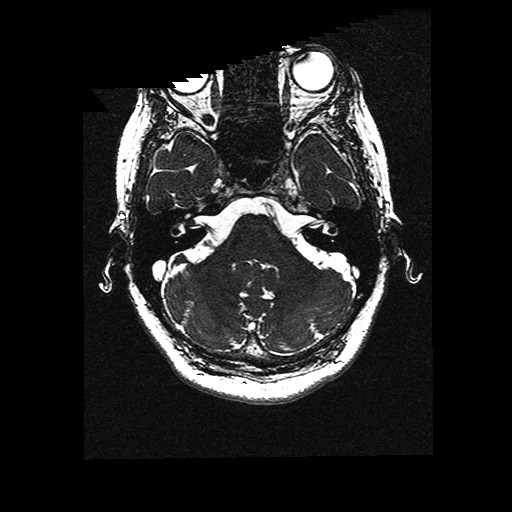
Axial MRI of the internal auditory canals at 1.5 T in a woman, from routine clinical care. The patient's right is on the left of the image.
FIESTA, slice 36 of 56 (counted upward, 0.4 mm apart).
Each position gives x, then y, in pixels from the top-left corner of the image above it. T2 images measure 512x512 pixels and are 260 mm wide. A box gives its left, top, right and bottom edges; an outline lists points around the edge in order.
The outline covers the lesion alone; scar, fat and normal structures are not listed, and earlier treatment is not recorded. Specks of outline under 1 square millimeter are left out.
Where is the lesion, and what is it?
Vestibular schwannoma on the right, box [189, 220, 196, 227]. Longest in-plane diameter 4 mm, perpendicular width 4 mm.
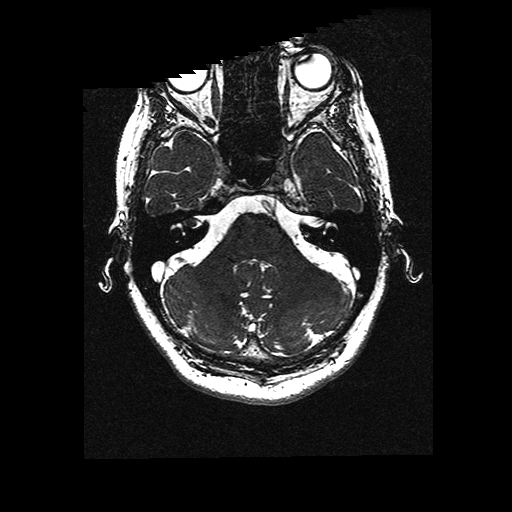
Slice 39 of 56.
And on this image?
Tumor: box [185, 217, 197, 227]. Longest in-plane diameter 6.5 mm, perpendicular width 5.2 mm. Its signal is lower than that of CSF on this sequence.
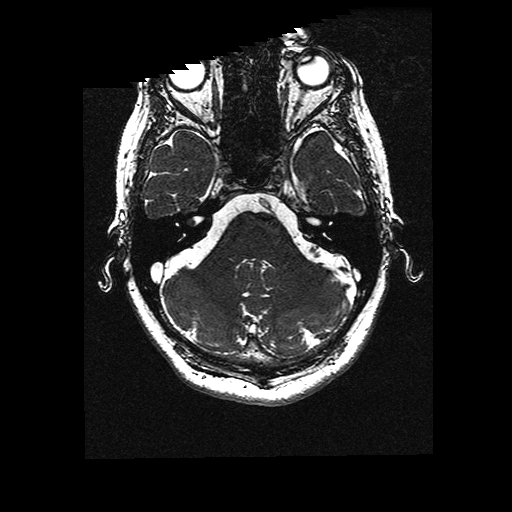
Slice 42 of 56.
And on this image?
Tumor: box [187, 219, 195, 227]. Longest in-plane diameter 4.7 mm, perpendicular width 4.2 mm.
These levels pass through most of the tumor, which is 3.6 mm tall in all.